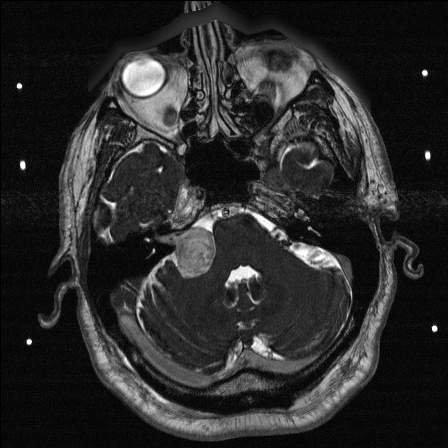
58-year-old man. Axial 1.5 T MRI through the skull base and posterior fossa, done to plan Gamma Knife treatment; right side of the patient on the left.
Thin-slice T2-weighted CISS, slice 23 of 80 (counted upward, 1.5 mm apart).
Findings:
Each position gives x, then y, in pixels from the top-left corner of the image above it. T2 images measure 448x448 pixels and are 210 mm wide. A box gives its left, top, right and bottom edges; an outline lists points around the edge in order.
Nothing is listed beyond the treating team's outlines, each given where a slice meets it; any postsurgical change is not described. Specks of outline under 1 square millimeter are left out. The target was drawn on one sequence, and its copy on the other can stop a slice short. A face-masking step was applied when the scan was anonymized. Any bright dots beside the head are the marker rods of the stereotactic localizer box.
Right vestibular schwannoma: outline (x=209, y=269), (x=196, y=278), (x=182, y=276), (x=177, y=269), (x=175, y=247), (x=160, y=241), (x=158, y=237), (x=182, y=232), (x=195, y=227), (x=206, y=229), (x=212, y=235), (x=216, y=246), (x=215, y=256). Longest in-plane diameter 28 mm, perpendicular width 24 mm. Compared with the bright fluid it appears gray.
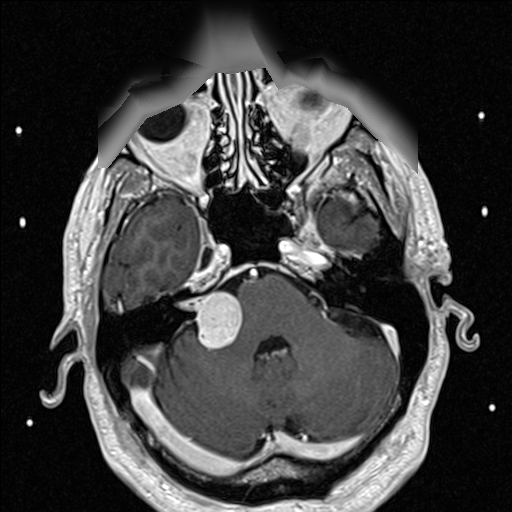
Nearly the same level, contrast-enhanced T1-weighted 3D gradient-echo, slice 45/120.
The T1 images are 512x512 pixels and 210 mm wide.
Schwannoma, outline (x=179, y=302), (x=218, y=292), (x=226, y=292), (x=235, y=297), (x=240, y=303), (x=243, y=318), (x=235, y=340), (x=219, y=349), (x=205, y=347), (x=198, y=339), (x=196, y=313), (x=181, y=308). Longest in-plane diameter 28 mm, perpendicular width 24 mm. The lesion enhances fairly homogeneously.
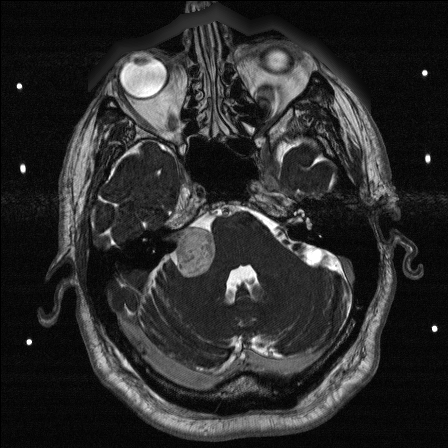
Slice 24 of 80, thin-slice T2-weighted CISS.
Schwannoma, outline (x=207, y=271), (x=194, y=277), (x=186, y=277), (x=180, y=273), (x=177, y=268), (x=175, y=241), (x=170, y=240), (x=168, y=235), (x=192, y=227), (x=202, y=229), (x=211, y=234), (x=214, y=239), (x=215, y=250), (x=213, y=260). Longest in-plane diameter 25 mm, perpendicular width 23 mm. Its signal is lower than that of CSF on this sequence.
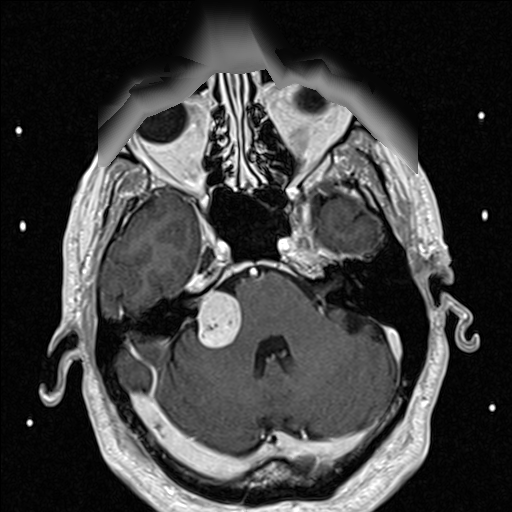
Nearly the same level, contrast-enhanced T1-weighted 3D gradient-echo, slice 46/120.
Schwannoma, outline (x=195, y=299), (x=215, y=291), (x=228, y=294), (x=238, y=300), (x=241, y=310), (x=241, y=322), (x=232, y=343), (x=218, y=349), (x=207, y=347), (x=201, y=343), (x=198, y=337), (x=199, y=305), (x=194, y=304). Longest in-plane diameter 24 mm, perpendicular width 19 mm. The lesion enhances.
IMPRESSION:
These levels pass through the middle part of a right vestibular schwannoma that spans 24 mm from bottom to top.